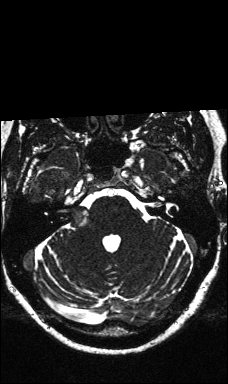
Routine clinical MRI of the inner ear region (axial, 1.5 T), female patient; right side of the patient on the left.
Slice 34 of 60, high-resolution T2-weighted (CISS) (0.6 mm spacing, numbered from below).
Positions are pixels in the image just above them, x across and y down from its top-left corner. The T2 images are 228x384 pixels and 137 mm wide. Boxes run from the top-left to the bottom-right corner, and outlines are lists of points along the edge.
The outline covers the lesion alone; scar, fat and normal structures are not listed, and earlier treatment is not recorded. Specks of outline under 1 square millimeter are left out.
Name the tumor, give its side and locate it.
There is a right-sided acoustic neuroma (vestibular schwannoma), outline (x=69, y=208), (x=67, y=212), (x=69, y=214), (x=69, y=217), (x=71, y=219), (x=71, y=224), (x=73, y=225), (x=73, y=227), (x=75, y=228), (x=86, y=227), (x=90, y=218), (x=90, y=212), (x=86, y=209), (x=86, y=207). Longest in-plane diameter 15 mm, perpendicular width 14 mm. It is darker than the cerebrospinal fluid.
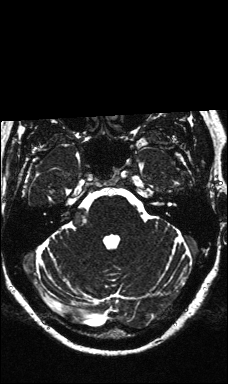
Slice 36 of 60.
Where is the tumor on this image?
Tumor: outline (x=84, y=208), (x=79, y=208), (x=75, y=211), (x=73, y=221), (x=74, y=221), (x=74, y=226), (x=76, y=229), (x=80, y=229), (x=80, y=228), (x=84, y=227), (x=87, y=223), (x=88, y=215), (x=86, y=214), (x=86, y=209), (x=84, y=209). Longest in-plane diameter 13 mm, perpendicular width 9.2 mm.
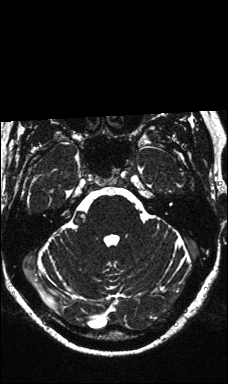
Slice 38 of 60.
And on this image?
Tumor: outline (x=85, y=212), (x=82, y=211), (x=82, y=212), (x=77, y=212), (x=76, y=213), (x=76, y=216), (x=74, y=218), (x=75, y=225), (x=80, y=226), (x=80, y=225), (x=84, y=225), (x=86, y=223), (x=87, y=215). Longest in-plane diameter 9.7 mm, perpendicular width 8.3 mm. Compared with the bright fluid it appears gray.
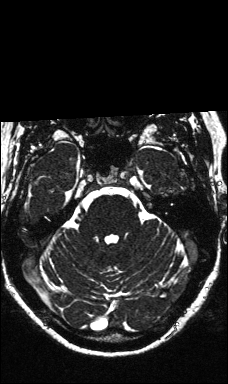
Slice 40 of 60.
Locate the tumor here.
Tumor: box x1=79, y1=214, x2=85, y2=220. Longest in-plane diameter 4.2 mm, perpendicular width 3.6 mm. This is the highest slice with a tumor outline.
These levels pass through the upper part of a right acoustic neuroma (vestibular schwannoma) that spans 13 mm from bottom to top.